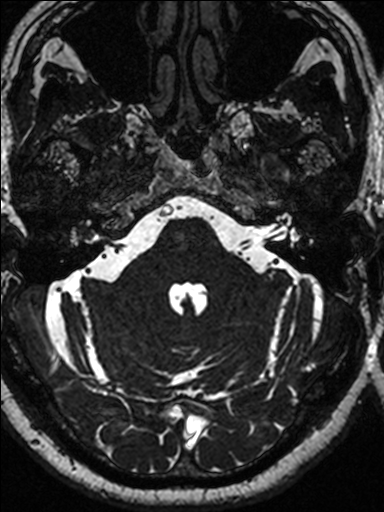
Axial MRI of the internal auditory canals at 1.5 T in a man, from routine clinical care. The patient's right is on the left of the image.
CISS, slice 49 of 64 (counted upward, 0.7 mm apart).
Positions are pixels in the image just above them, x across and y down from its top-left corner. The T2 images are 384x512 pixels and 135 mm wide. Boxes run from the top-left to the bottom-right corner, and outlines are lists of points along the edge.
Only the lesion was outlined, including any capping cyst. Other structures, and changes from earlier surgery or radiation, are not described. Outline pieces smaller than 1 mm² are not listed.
Vestibular schwannoma (acoustic neuroma) on the right, box left=84, top=231, right=95, bottom=240. On this slice it is 4.1 mm along its longest axis and 3.4 mm across.
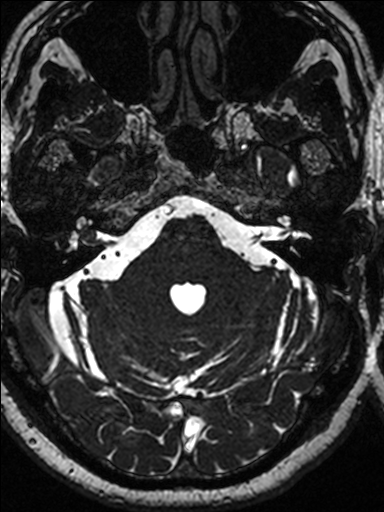
1.4 mm higher: slice 51/64.
Tumor: box left=82, top=226, right=102, bottom=244. On this slice it is 8.4 mm along its longest axis and 5.6 mm across.
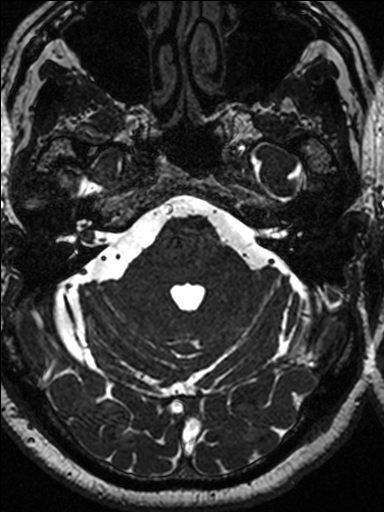
1.4 mm higher: slice 53/64.
Tumor: box left=81, top=229, right=93, bottom=243. On this slice it is 5.7 mm along its longest axis and 5.2 mm across.
Right vestibular schwannoma (acoustic neuroma), 8.4 x 5.6 mm at its widest on T2, 4.9 mm craniocaudally; volume 0.08 cm³.